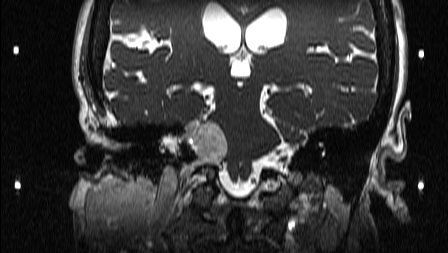
Stereotactic planning MRI (1.5 T), 54-year-old woman, reformatted in the coronal plane from axial slices. Superior is up; the patient's left is on the viewer's right.
Coronal view 1/3 (anterior first), thin-slice T2-weighted CISS.
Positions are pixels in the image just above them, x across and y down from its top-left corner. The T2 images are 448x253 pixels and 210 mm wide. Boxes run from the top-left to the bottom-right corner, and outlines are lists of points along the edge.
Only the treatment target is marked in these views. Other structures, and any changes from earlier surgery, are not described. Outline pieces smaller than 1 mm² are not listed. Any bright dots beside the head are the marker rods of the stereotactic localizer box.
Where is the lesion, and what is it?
Right acoustic neuroma (vestibular schwannoma): box {"x1": 184, "y1": 122, "x2": 228, "y2": 165}. It measures 21 mm from side to side and 20 mm from top to bottom in this plane. Compared with the bright fluid it appears gray.
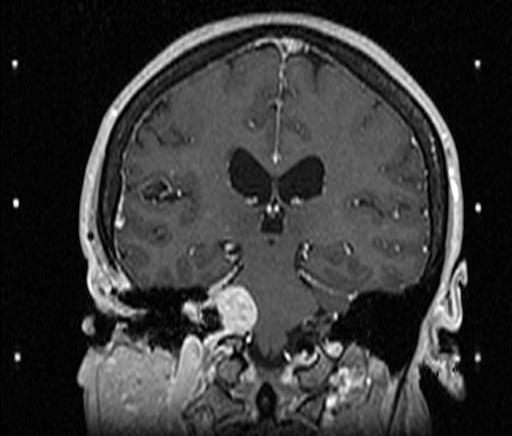
Contrast-enhanced T1-weighted, same coronal plane.
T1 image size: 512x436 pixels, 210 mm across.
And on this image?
Tumor: box {"x1": 207, "y1": 285, "x2": 258, "y2": 335}. It measures 21 mm from side to side and 21 mm from top to bottom in this plane. It enhances strongly and fairly evenly.
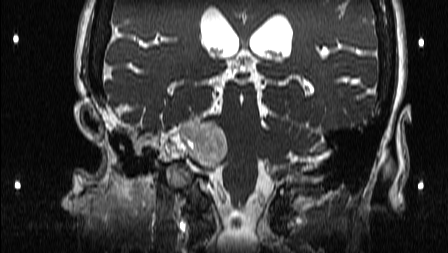
Coronal view 2/3 (anterior first), thin-slice T2-weighted CISS.
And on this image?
Tumor: box {"x1": 179, "y1": 121, "x2": 227, "y2": 169}. It measures 22 mm from side to side and 22 mm from top to bottom in this plane. It is darker than the cerebrospinal fluid.
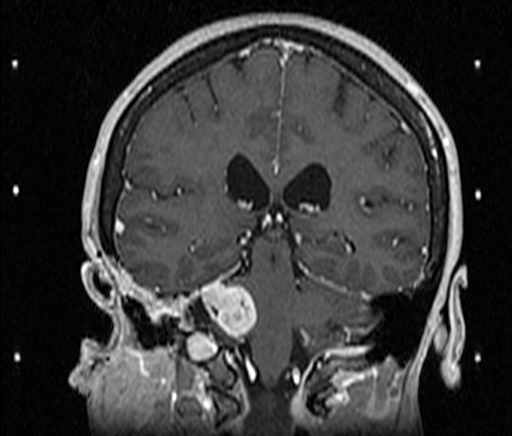
Contrast-enhanced T1-weighted, same coronal plane.
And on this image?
Tumor: box {"x1": 202, "y1": 284, "x2": 257, "y2": 339}. It measures 23 mm from side to side and 23 mm from top to bottom in this plane. The lesion enhances.
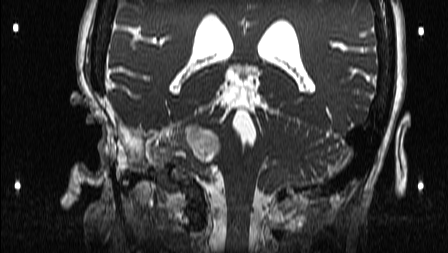
Coronal view 3/3 (anterior first), thin-slice T2-weighted CISS.
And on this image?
Tumor: box {"x1": 186, "y1": 125, "x2": 221, "y2": 162}. It measures 16 mm from side to side and 17 mm from top to bottom in this plane.
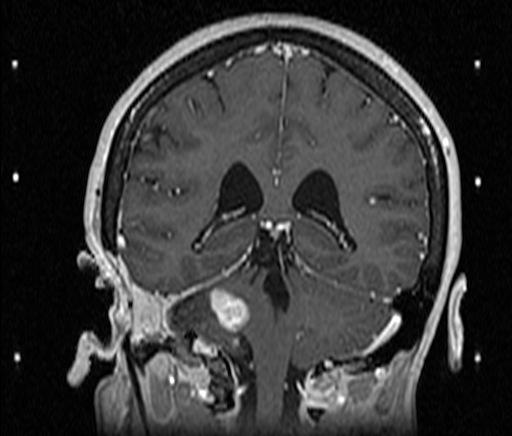
Contrast-enhanced T1-weighted, same coronal plane.
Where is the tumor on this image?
Tumor: box {"x1": 210, "y1": 289, "x2": 250, "y2": 331}. It measures 16 mm from side to side and 17 mm from top to bottom in this plane. Enhancement is strong and mostly uniform.
From the outlines on all axial T1 slices, the tumor spans 23 mm from side to side, 22 mm from front to back and 22 mm from bottom to top; its volume is 4.7 cm³.